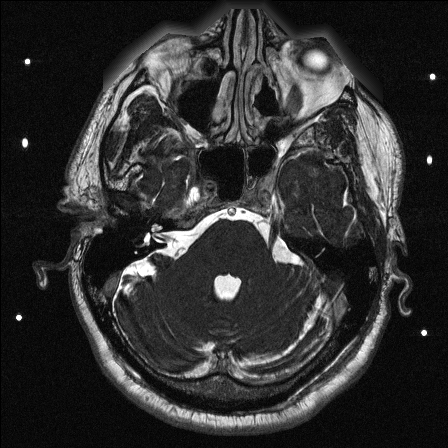
MRI through the posterior fossa, axial plane, 1.5 T. 54-year-old man; planning study for stereotactic radiosurgery. Anterior is up and the patient's left is on the viewer's right.
CISS image, slice 29/80 from the bottom; slice spacing 1.5 mm.
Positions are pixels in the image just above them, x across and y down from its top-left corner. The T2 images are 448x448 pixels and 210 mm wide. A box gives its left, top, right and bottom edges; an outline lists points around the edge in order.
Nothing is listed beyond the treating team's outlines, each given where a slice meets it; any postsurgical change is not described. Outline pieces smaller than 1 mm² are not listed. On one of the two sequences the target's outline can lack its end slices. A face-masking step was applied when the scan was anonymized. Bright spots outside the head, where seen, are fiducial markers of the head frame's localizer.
There is a left-sided vestibular schwannoma, box left=274, top=242, right=291, bottom=262. It measures 10 x 8 mm on this slice (longest diameter and the width at right angles to it).
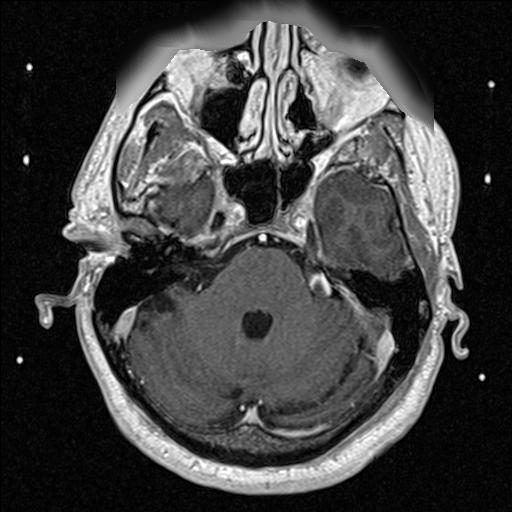
The matching contrast-enhanced T1-weighted slice (33 of 120).
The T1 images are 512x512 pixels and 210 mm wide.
Tumor: box left=310, top=273, right=331, bottom=297. It measures 10 x 8.4 mm on this slice (longest diameter and the width at right angles to it). A large part of the lesion stays dark after contrast.
This level passes through the upper part of a left vestibular schwannoma that spans 16 mm from bottom to top.